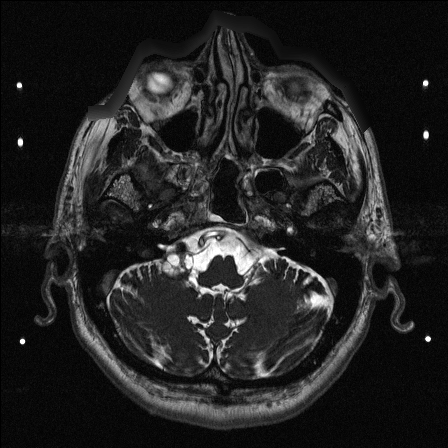
Stereotactic planning MRI (1.5 T), axial, 70-year-old man. Standard radiological display.
Heavily T2-weighted 3D CISS, slice 23 of 80 (counted upward, 1.5 mm apart).
Findings:
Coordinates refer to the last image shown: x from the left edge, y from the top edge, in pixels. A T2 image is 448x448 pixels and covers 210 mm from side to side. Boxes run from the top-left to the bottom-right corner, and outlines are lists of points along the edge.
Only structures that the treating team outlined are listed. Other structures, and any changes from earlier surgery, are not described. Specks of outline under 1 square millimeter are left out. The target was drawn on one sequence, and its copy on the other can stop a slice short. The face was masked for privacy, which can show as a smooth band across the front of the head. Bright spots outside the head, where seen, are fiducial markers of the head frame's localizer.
There is a right-sided vestibular schwannoma, box {"x1": 160, "y1": 240, "x2": 196, "y2": 281}. It measures 21 x 16 mm on this slice (longest diameter and the width at right angles to it).
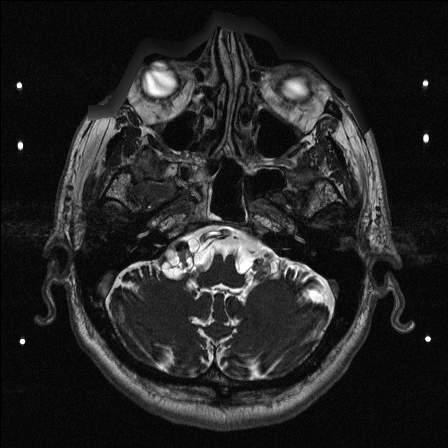
Heavily T2-weighted 3D CISS, one slice higher (24/80).
Schwannoma, box {"x1": 158, "y1": 238, "x2": 199, "y2": 281}. It measures 23 x 17 mm on this slice (longest diameter and the width at right angles to it).
Impression:
These levels pass through the lower part of a right vestibular schwannoma that spans 28 mm from bottom to top.